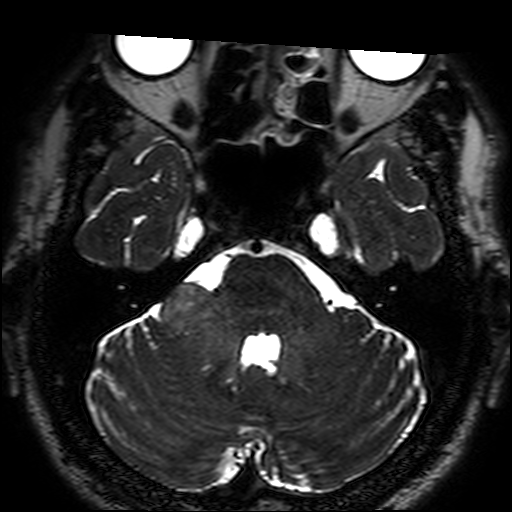
Routine MRI of the internal auditory meatuses and cerebellopontine angles, axial plane, 3 T, male patient. The patient's left is on the viewer's right.
Slice 45 of 75, high-resolution T2-weighted (DRIVE) (0.5 mm spacing, numbered from below).
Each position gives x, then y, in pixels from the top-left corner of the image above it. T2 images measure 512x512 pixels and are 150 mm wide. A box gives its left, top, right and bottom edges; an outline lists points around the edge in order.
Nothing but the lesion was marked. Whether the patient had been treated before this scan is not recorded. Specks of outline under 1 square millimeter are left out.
On the patient's right side there is a vestibular schwannoma (acoustic neuroma): box x1=162, y1=281, x2=220, y2=333. On this slice it is 18 mm along its longest axis and 15 mm across. Compared with the bright fluid it appears gray.
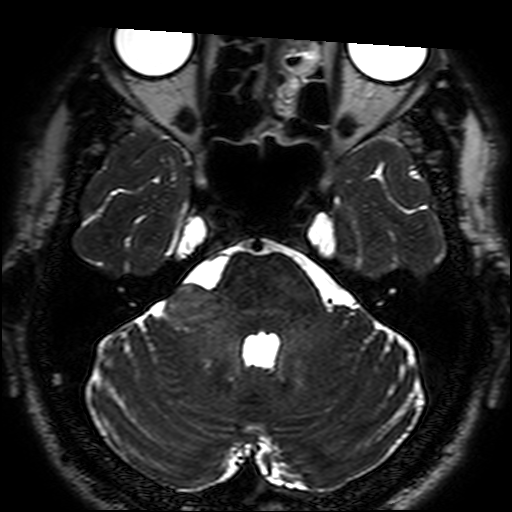
Slice 47 of 75, 1 mm higher.
Tumor: box x1=167, y1=282, x2=224, y2=328. On this slice it is 17 mm along its longest axis and 14 mm across.
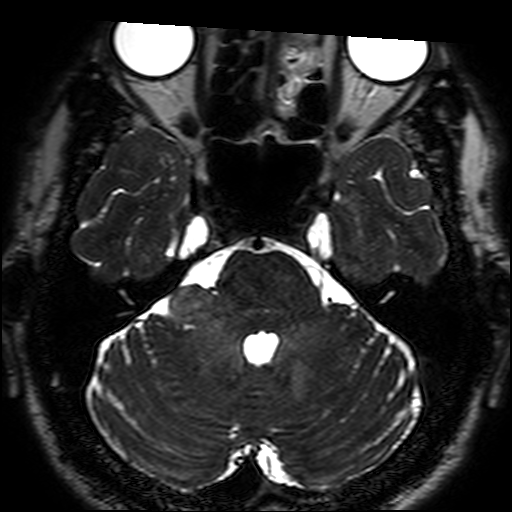
Slice 49 of 75, 1 mm higher.
Tumor: box x1=171, y1=284, x2=219, y2=325. On this slice it is 14 mm along its longest axis and 12 mm across.
These levels pass through the upper part of the tumor, which is 16 mm tall in all.